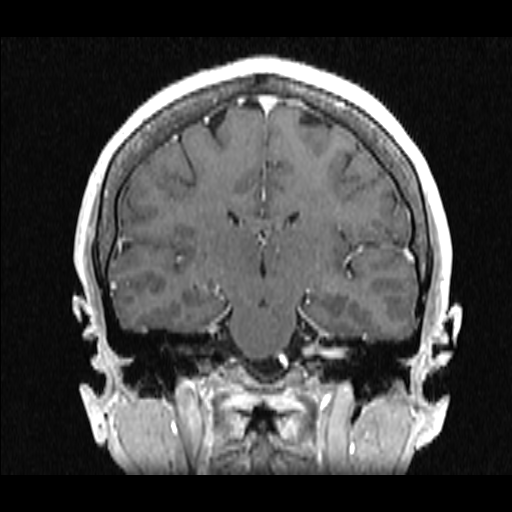
Routine clinical MRI of the inner ear region (coronal, 1.5 T), female patient; right side of the patient on the left. The slices were reformatted from a 3D acquisition.
Post-gadolinium T1-weighted, slice 24 of 50 (counted from the front, 1 mm apart).
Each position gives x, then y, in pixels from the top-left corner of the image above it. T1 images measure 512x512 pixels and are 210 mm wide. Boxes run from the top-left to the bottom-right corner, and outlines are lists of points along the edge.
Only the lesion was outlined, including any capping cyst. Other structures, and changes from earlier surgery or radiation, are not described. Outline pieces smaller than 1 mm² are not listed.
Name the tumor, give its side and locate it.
There is a left-sided vestibular schwannoma, box x1=300, y1=342, x2=347, y2=360. On this slice it is 19 mm along its longest axis and 6.5 mm across. It enhances and is brighter than brain.
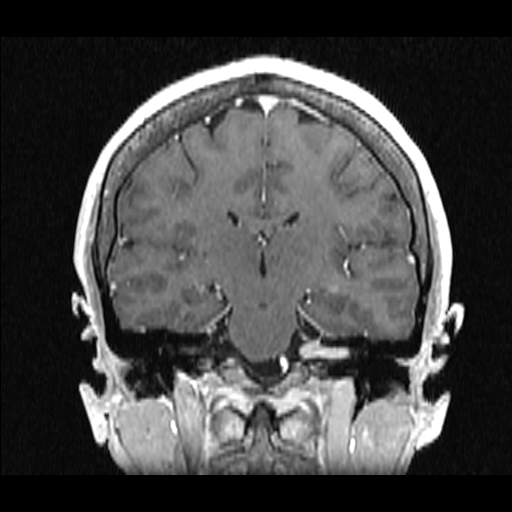
1 mm further back: slice 25/50.
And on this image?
The tumor on this image: box x1=298, y1=341, x2=350, y2=360. On this slice it is 22 mm along its longest axis and 8.2 mm across. Enhancement is strong and mostly uniform.
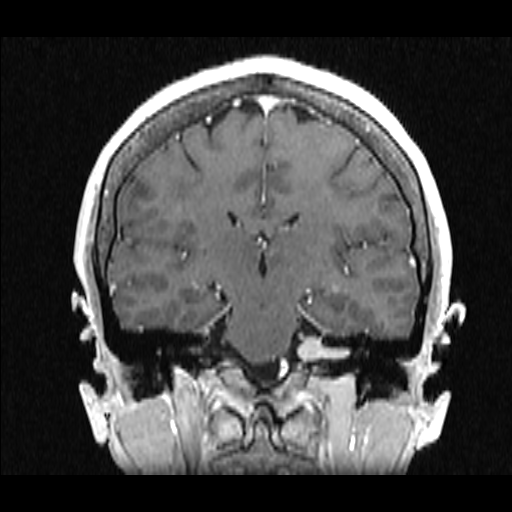
1 mm further back: slice 26/50.
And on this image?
The tumor on this image: box x1=296, y1=336, x2=350, y2=362. On this slice it is 22 mm along its longest axis and 11 mm across. The lesion enhances fairly homogeneously.
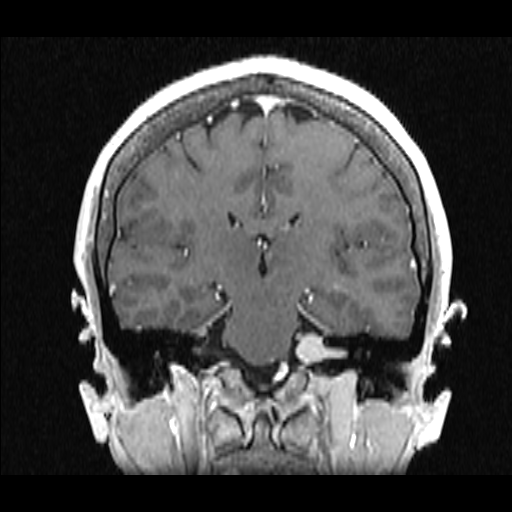
1 mm further back: slice 27/50.
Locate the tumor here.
The tumor on this image: box x1=294, y1=333, x2=347, y2=365. On this slice it is 23 mm along its longest axis and 14 mm across.
The tumor is at its largest in this plane on slice 27: 23 x 14 mm. Over all slices it spans 18 mm from front to back, with a volume of 2.7 cm³.